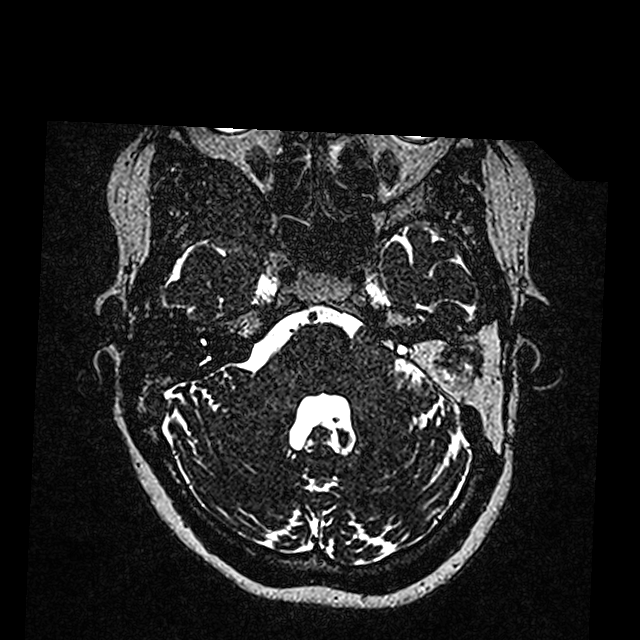
Routine MRI of the internal auditory meatuses and cerebellopontine angles, axial plane, 1.5 T, woman. The patient's left is on the viewer's right.
Heavily T2-weighted image, slice 41/72 from the bottom; slice spacing 0.6 mm.
Findings:
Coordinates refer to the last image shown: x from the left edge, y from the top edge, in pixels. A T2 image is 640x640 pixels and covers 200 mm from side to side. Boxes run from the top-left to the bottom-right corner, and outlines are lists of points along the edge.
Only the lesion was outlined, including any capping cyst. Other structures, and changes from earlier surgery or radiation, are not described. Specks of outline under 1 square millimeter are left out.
Left vestibular schwannoma: box left=353, top=326, right=394, bottom=369. On this slice it is 16 mm along its longest axis and 9.6 mm across. It is darker than the cerebrospinal fluid.
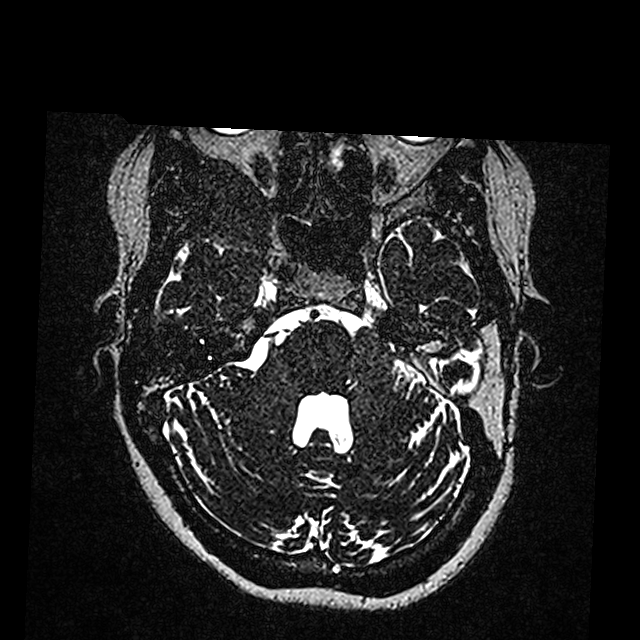
1.2 mm higher: slice 43/72.
The tumor on this image: box left=355, top=326, right=394, bottom=367. On this slice it is 15 mm along its longest axis and 10 mm across.
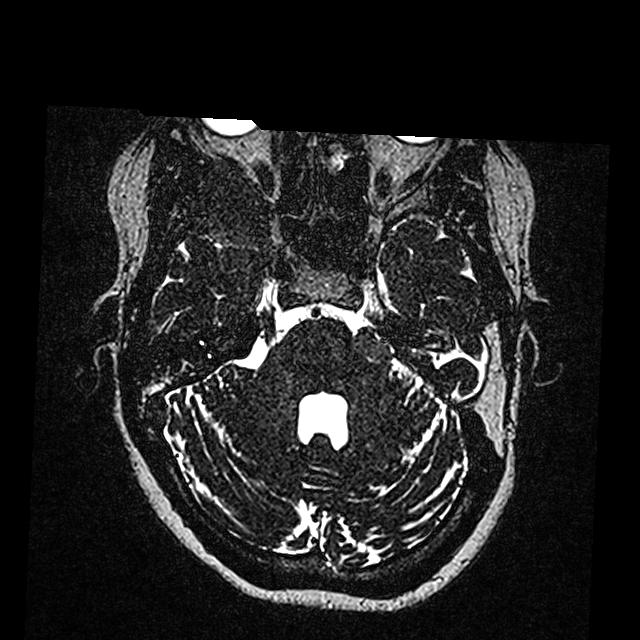
1.2 mm higher: slice 45/72.
The tumor on this image: box left=355, top=327, right=391, bottom=364. On this slice it is 14 mm along its longest axis and 8.5 mm across. Compared with the bright fluid it appears gray.
Summary:
These levels pass through the upper part of the tumor, which is 19 mm tall in all.